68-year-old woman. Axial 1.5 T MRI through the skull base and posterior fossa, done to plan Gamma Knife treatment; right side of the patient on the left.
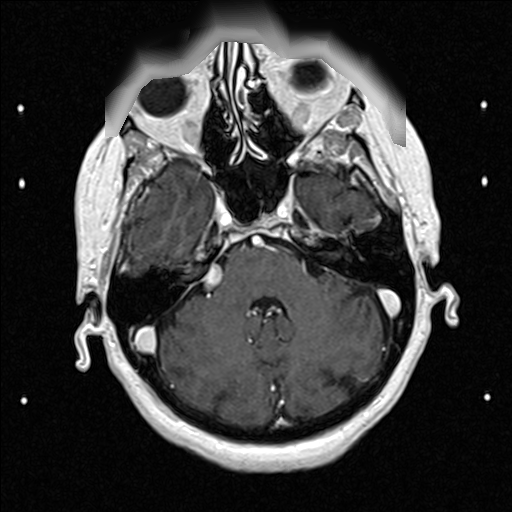
Post-gadolinium T1-weighted, slice 41 of 120 (counted upward, 1.5 mm apart).
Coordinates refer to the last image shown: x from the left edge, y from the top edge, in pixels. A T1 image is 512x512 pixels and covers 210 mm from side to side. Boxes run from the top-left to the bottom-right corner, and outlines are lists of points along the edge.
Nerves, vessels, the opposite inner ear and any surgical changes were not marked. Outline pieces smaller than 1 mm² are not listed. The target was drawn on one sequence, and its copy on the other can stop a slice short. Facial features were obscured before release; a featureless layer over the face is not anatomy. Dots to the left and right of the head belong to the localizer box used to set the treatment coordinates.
There is a right-sided vestibular schwannoma (acoustic neuroma), 2 parts, box left=204, top=264, right=222, bottom=288; box left=184, top=268, right=199, bottom=275. The lesion enhances.
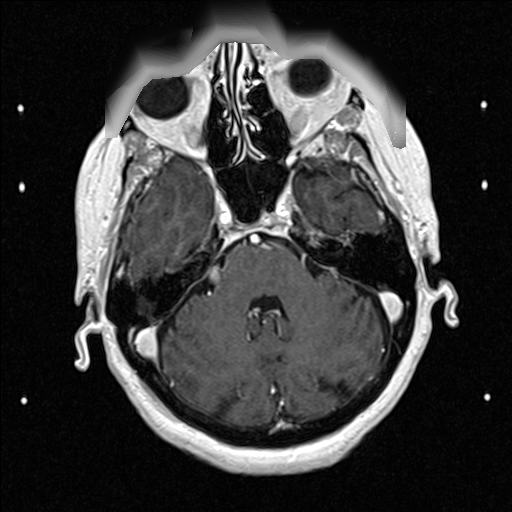
Next slice up, post-gadolinium T1-weighted (42 of 120).
Schwannoma, box left=210, top=266, right=219, bottom=280. Longest in-plane diameter 5.8 mm, perpendicular width 3.6 mm. It enhances and is brighter than brain. This slice clips the upper edge of the tumor.
These levels pass through the upper part of the tumor, which is 12 mm tall in all.